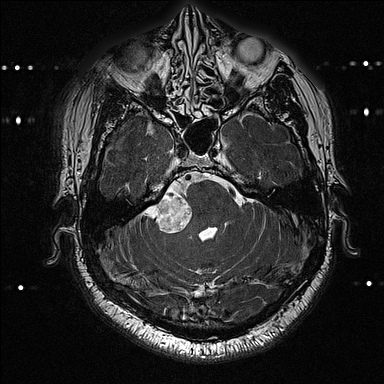
Stereotactic planning MRI (1.5 T), axial, 51-year-old male patient. Standard radiological display.
Thin-slice T2-weighted TSE image, slice 24/40 from the bottom; slice spacing 1.5 mm.
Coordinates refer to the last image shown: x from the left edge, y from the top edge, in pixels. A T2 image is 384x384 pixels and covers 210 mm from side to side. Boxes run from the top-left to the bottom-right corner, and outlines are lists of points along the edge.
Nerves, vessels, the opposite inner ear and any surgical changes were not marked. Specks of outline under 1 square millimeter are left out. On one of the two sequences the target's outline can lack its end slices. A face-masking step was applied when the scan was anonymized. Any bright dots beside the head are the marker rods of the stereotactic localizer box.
Right vestibular schwannoma: outline (183 197), (191 210), (189 220), (185 227), (180 231), (173 232), (164 231), (158 221), (159 203), (164 196), (169 193). It measures 21 x 19 mm on this slice (longest diameter and the width at right angles to it).
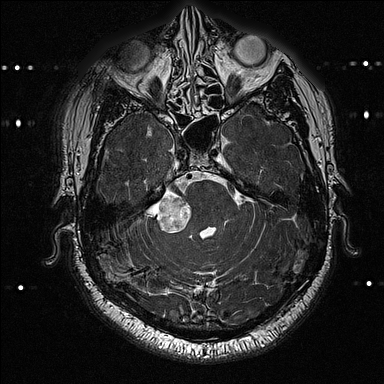
Slice 25 of 40, thin-slice T2-weighted TSE.
The tumor on this image: outline (183 198), (190 210), (190 217), (185 226), (181 230), (176 232), (164 230), (159 220), (160 203), (168 196). It measures 20 x 18 mm on this slice (longest diameter and the width at right angles to it).
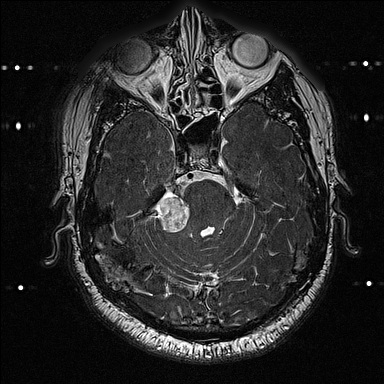
Slice 26 of 40, thin-slice T2-weighted TSE.
The tumor on this image: outline (181 198), (188 208), (188 218), (185 226), (181 230), (176 231), (169 230), (164 228), (162 223), (161 205), (164 200), (168 197), (178 197). It measures 19 x 16 mm on this slice (longest diameter and the width at right angles to it).
These levels pass through the upper part of the tumor, which is 24 mm tall in all.